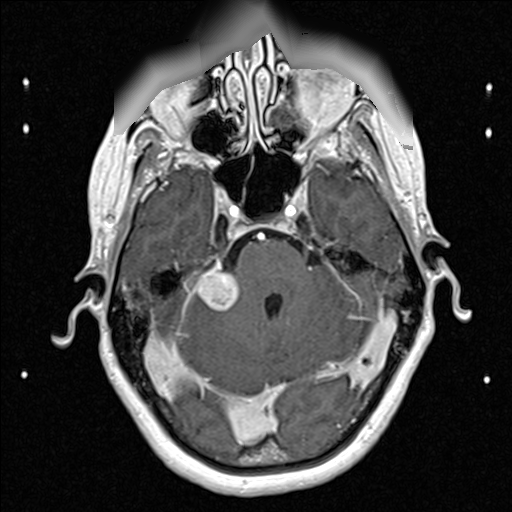
61-year-old female patient. Axial 1.5 T MRI through the skull base and posterior fossa, done to plan Gamma Knife treatment; right side of the patient on the left.
Contrast-enhanced T1-weighted image, slice 37/120 from the bottom; slice spacing 1.5 mm.
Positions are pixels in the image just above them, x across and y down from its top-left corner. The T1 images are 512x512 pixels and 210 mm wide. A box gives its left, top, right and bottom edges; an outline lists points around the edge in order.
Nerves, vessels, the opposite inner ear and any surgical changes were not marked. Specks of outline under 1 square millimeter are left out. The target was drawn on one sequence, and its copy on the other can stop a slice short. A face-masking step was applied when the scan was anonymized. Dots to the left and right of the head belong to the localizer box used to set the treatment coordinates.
There is a right-sided vestibular schwannoma (acoustic neuroma), box [197, 272, 238, 310]. Longest in-plane diameter 17 mm, perpendicular width 16 mm. Enhancement is strong and mostly uniform.
This level passes through the upper part of the tumor, which is 20 mm tall in all.